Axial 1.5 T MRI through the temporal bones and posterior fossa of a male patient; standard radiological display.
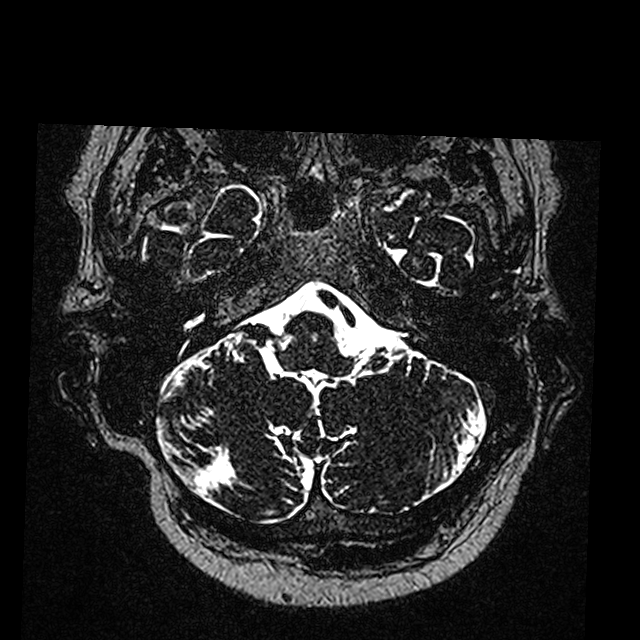
High-resolution T2-weighted (SPACE) image, slice 26/72 from the bottom; slice spacing 0.6 mm.
FINDINGS:
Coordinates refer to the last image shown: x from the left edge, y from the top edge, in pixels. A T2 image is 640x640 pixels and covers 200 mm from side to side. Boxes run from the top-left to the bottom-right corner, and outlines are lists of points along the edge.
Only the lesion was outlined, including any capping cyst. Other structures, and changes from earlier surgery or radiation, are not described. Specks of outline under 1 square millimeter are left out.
Vestibular schwannoma (acoustic neuroma) on the right, box (x1=237 y1=324 x2=273 y2=346). Longest in-plane diameter 11 mm, perpendicular width 7 mm. Its signal is lower than that of CSF on this sequence.
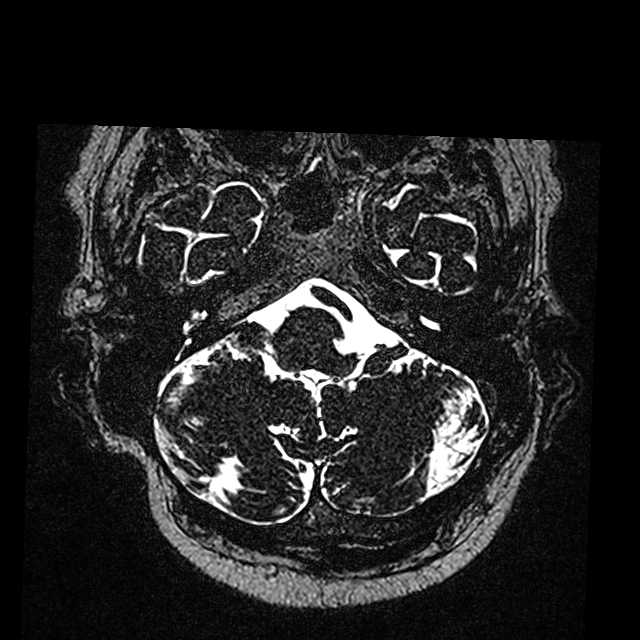
Slice 28 of 72.
The tumor on this image: box (x1=235 y1=321 x2=268 y2=349). Longest in-plane diameter 11 mm, perpendicular width 9.4 mm.
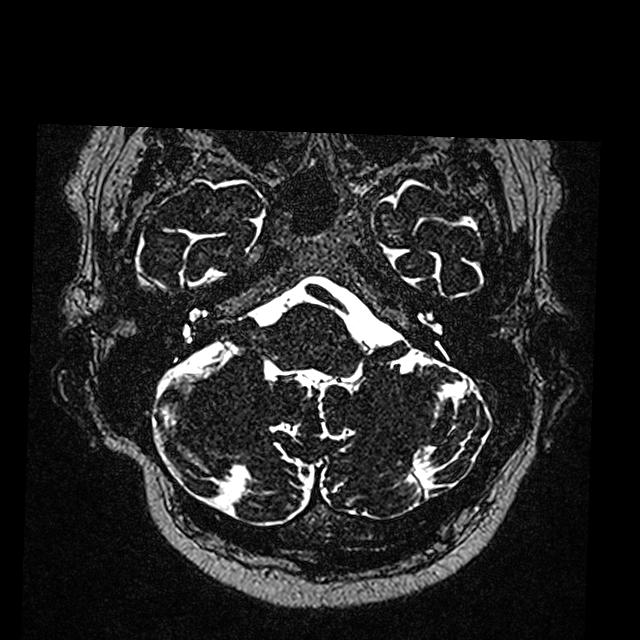
Slice 30 of 72.
The tumor on this image: box (x1=202 y1=318 x2=262 y2=348). Longest in-plane diameter 19 mm, perpendicular width 9.8 mm.
IMPRESSION:
These levels pass through the lower part of a right vestibular schwannoma (acoustic neuroma) that spans 16 mm from bottom to top.